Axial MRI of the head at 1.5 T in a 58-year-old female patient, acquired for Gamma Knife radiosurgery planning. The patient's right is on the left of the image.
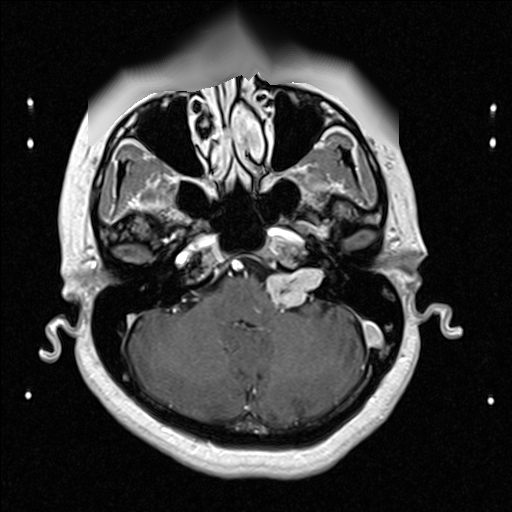
Contrast-enhanced T1-weighted 3D gradient-echo image, slice 29/120 from the bottom; slice spacing 1.5 mm.
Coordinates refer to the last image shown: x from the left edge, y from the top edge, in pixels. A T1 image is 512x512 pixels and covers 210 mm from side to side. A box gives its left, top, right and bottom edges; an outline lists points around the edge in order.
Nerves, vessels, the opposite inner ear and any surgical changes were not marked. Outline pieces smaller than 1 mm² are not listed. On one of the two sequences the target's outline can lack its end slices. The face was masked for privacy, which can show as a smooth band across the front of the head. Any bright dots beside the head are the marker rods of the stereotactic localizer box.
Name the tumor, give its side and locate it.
Vestibular schwannoma (acoustic neuroma) on the left, box left=266, top=269, right=324, bottom=307. It measures 24 x 16 mm on this slice (longest diameter and the width at right angles to it). It enhances and is brighter than brain.
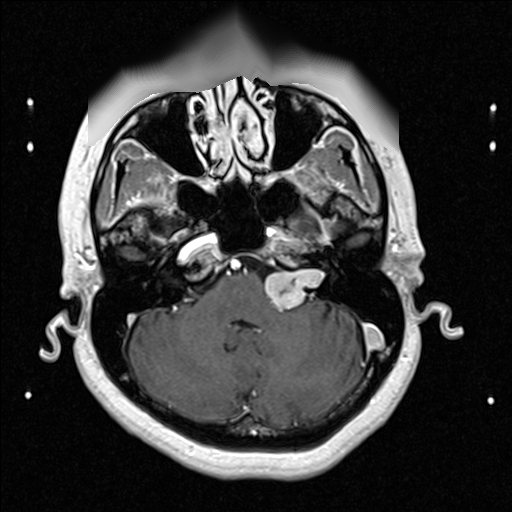
Slice 30 of 120, contrast-enhanced T1-weighted 3D gradient-echo.
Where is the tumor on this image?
Schwannoma, box left=265, top=269, right=326, bottom=309. It measures 26 x 16 mm on this slice (longest diameter and the width at right angles to it). It is bright after contrast.
These levels pass through the lower part of the tumor, which is 21 mm tall in all.